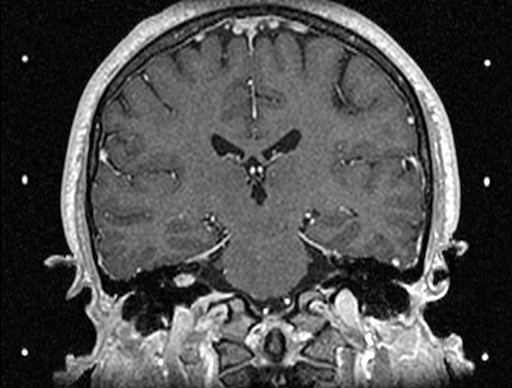
Stereotactic planning MRI (1.5 T), 47-year-old man, reformatted in the coronal plane from axial slices. Superior is up; the patient's left is on the viewer's right.
Coronal view, contrast-enhanced T1-weighted.
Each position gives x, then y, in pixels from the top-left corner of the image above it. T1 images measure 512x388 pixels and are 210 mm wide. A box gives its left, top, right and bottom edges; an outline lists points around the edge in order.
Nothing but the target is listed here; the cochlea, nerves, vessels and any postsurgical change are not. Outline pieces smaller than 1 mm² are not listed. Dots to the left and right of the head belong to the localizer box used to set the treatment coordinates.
Right vestibular schwannoma (acoustic neuroma): box (x1=175 y1=272 x2=195 y2=287). It measures 8.2 mm from side to side and 6.2 mm from top to bottom in this plane. It is bright after contrast.
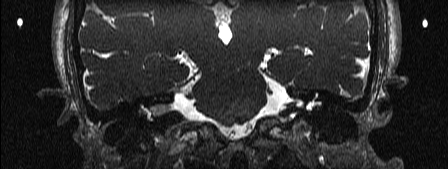
The same plane, CISS.
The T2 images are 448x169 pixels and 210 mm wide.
Schwannoma, box (x1=152 y1=103 x2=169 y2=116). It measures 8 mm from side to side and 6.1 mm from top to bottom in this plane. Compared with the bright fluid it appears gray.
From the outlines on all axial T1 slices, the tumor spans 8.7 mm from side to side, 6.9 mm from front to back and 6 mm from bottom to top; its volume is 0.16 cm³.